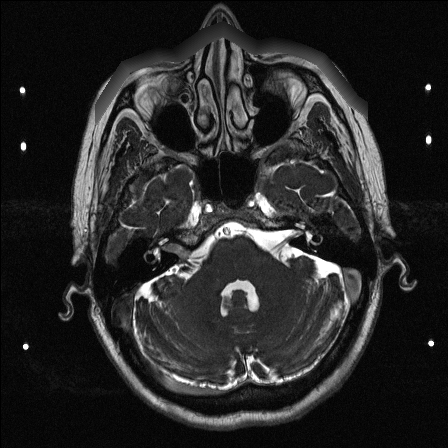
Axial MRI of the head at 1.5 T in a 65-year-old woman, acquired for Gamma Knife radiosurgery planning. The patient's right is on the left of the image.
Thin-slice T2-weighted CISS image, slice 19/80 from the bottom; slice spacing 1.5 mm.
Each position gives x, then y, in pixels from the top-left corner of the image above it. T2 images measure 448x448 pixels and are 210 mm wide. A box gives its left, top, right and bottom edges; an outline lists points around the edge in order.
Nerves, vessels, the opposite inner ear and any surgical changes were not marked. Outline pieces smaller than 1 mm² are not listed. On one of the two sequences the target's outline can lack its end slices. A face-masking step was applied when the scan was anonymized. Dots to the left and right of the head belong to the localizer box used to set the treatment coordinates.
On the patient's right side there is a vestibular schwannoma: outline (192,256), (186,260), (181,260), (180,257), (177,255), (166,250), (165,248), (166,246), (172,245), (179,245), (189,252). On this slice it is 13 mm along its longest axis and 6.3 mm across. Compared with the bright fluid it appears gray.
Cochlea on the right, box (x1=158 y1=238 x2=169 y2=246).
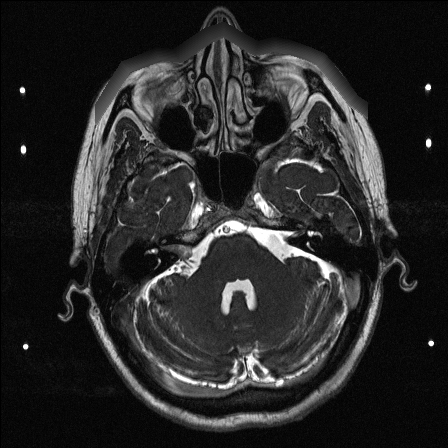
Thin-slice T2-weighted CISS, one slice higher (20/80).
The tumor on this image: outline (192,255), (187,260), (181,258), (181,256), (174,251), (168,250), (167,247), (177,245), (187,247), (192,250). On this slice it is 13 mm along its longest axis and 6 mm across.
These levels pass through the middle part of the tumor, which is 6 mm tall in all.
The shortest distance from the tumor to the cochlea, over all slices, is 1.5 mm.